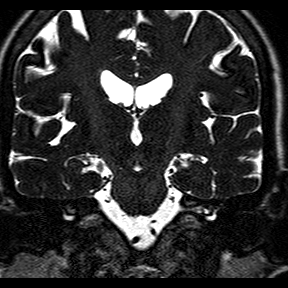
Routine MRI of the internal auditory meatuses and cerebellopontine angles, coronal plane, 1.5 T, female patient. The patient's left is on the viewer's right.
Heavily T2-weighted, slice 18 of 40 (counted from the front, 0.7 mm apart).
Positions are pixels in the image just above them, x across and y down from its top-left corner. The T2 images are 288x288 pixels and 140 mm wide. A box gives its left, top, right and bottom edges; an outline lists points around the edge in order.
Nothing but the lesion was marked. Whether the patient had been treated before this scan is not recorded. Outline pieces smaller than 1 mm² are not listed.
There is a right-sided vestibular schwannoma (acoustic neuroma), box [73, 209, 84, 215]. It measures 5.8 x 3.3 mm on this slice (longest diameter and the width at right angles to it). This is the most anterior slice with a tumor outline.
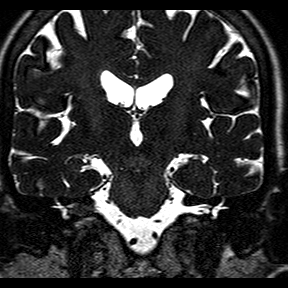
Slice 20 of 40.
Schwannoma, outline (72, 209), (74, 214), (76, 214), (76, 215), (86, 215), (86, 214), (90, 214), (90, 211), (91, 211), (90, 207), (91, 206), (86, 206), (84, 204), (77, 204), (77, 206), (75, 206). It measures 9.3 x 6 mm on this slice (longest diameter and the width at right angles to it). Compared with the bright fluid it appears gray.
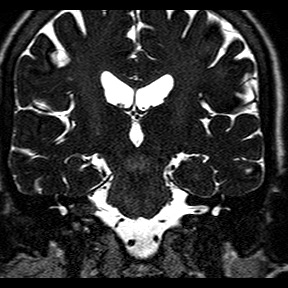
Slice 22 of 40.
Schwannoma, outline (72, 209), (73, 213), (75, 215), (89, 215), (89, 214), (96, 211), (95, 206), (93, 206), (92, 204), (78, 204), (77, 206), (74, 206), (74, 208). It measures 12 x 5.9 mm on this slice (longest diameter and the width at right angles to it). Its signal is lower than that of CSF on this sequence.
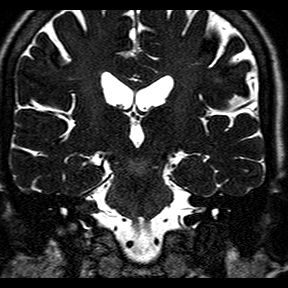
Slice 24 of 40.
Schwannoma, outline (99, 209), (98, 209), (97, 204), (95, 202), (87, 201), (84, 204), (76, 206), (74, 210), (75, 210), (75, 213), (77, 213), (77, 214), (92, 214). It measures 12 x 6.5 mm on this slice (longest diameter and the width at right angles to it).
Largest coronal size 12 x 6.5 mm, anteroposterior extent 11 mm, volume 0.32 cm³ (from the outlines on all slices).